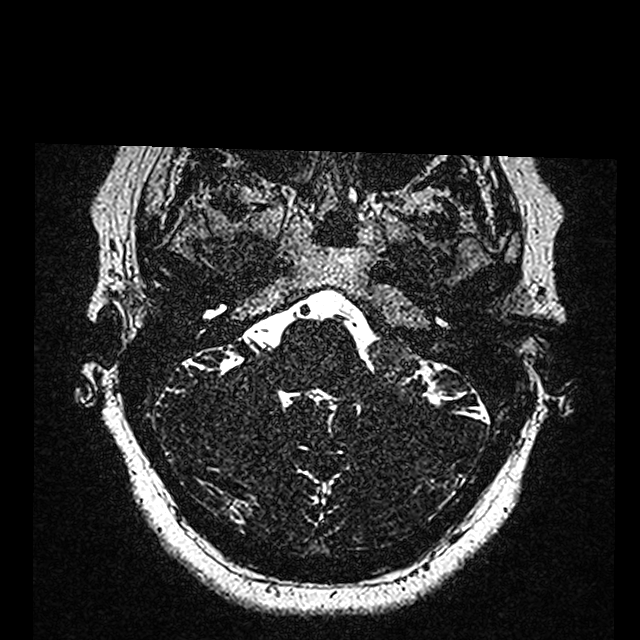
Axial MRI of the internal auditory canals at 1.5 T in a woman, from routine clinical care. The patient's right is on the left of the image.
Slice 31 of 72, heavily T2-weighted (0.6 mm spacing, numbered from below).
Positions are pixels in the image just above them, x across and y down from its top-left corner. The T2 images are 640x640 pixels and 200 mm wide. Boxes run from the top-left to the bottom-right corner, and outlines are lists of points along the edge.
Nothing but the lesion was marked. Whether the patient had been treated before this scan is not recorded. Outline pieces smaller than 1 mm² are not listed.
Left vestibular schwannoma: box [369, 338, 420, 375]. It measures 17 x 12 mm on this slice (longest diameter and the width at right angles to it). Its signal is lower than that of CSF on this sequence.
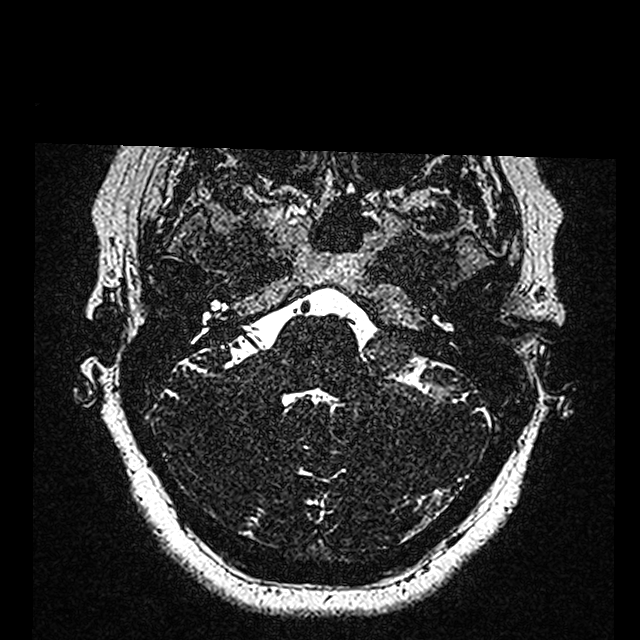
Slice 33 of 72, 1.2 mm higher.
Tumor: box [363, 330, 413, 376]. It measures 16 x 15 mm on this slice (longest diameter and the width at right angles to it). Compared with the bright fluid it appears gray.
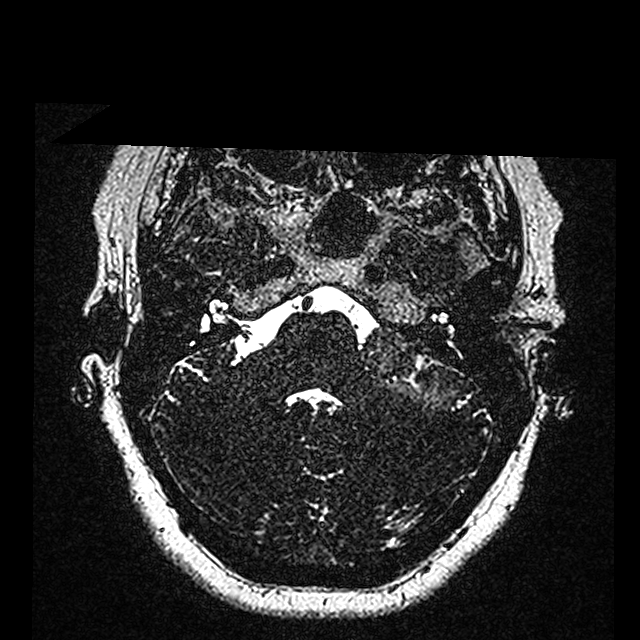
Slice 35 of 72, 1.2 mm higher.
Tumor: box [362, 327, 431, 383]. It measures 22 x 18 mm on this slice (longest diameter and the width at right angles to it).
These levels pass through the lower part of the tumor, which is 19 mm tall in all.